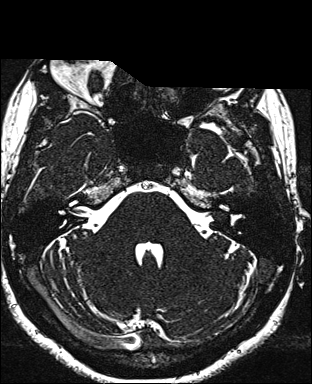
Axial 1.5 T MRI through the temporal bones and posterior fossa of a woman; standard radiological display.
Thin-slice T2-weighted CISS, slice 33 of 64 (counted upward, 0.7 mm apart).
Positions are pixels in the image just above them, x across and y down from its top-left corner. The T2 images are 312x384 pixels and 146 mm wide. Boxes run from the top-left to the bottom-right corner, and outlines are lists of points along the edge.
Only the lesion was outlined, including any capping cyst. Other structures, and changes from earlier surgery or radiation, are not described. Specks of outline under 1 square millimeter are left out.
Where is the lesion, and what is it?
There is a left-sided vestibular schwannoma (acoustic neuroma), outline [211,213], [212,217], [214,218], [214,220], [216,222], [228,220], [231,217], [231,215], [229,215], [223,211], [214,211]. On this slice it is 9.5 mm along its longest axis and 5.6 mm across. It is darker than the cerebrospinal fluid.
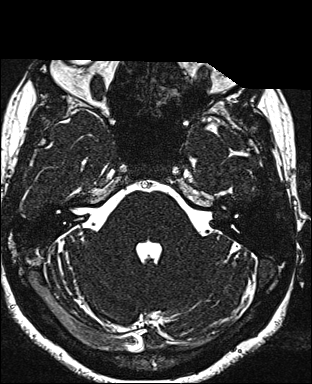
Slice 35 of 64, 1.4 mm higher.
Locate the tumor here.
The tumor on this image: outline [212,214], [212,217], [214,219], [216,219], [216,221], [228,220], [229,218], [232,218], [232,214], [224,213], [223,211], [215,211], [215,213]. On this slice it is 9.5 mm along its longest axis and 5.2 mm across.
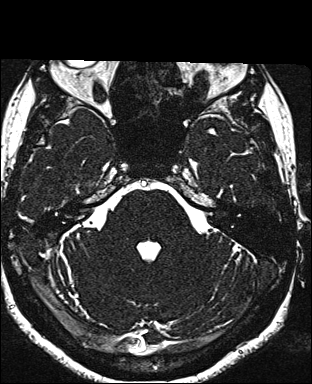
Slice 37 of 64, 1.4 mm higher.
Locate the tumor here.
The tumor on this image: box {"left": 213, "top": 211, "right": 227, "bottom": 217}. On this slice it is 6.8 mm along its longest axis and 3.8 mm across.
These levels pass through the upper part of the tumor, which is 7 mm tall in all.